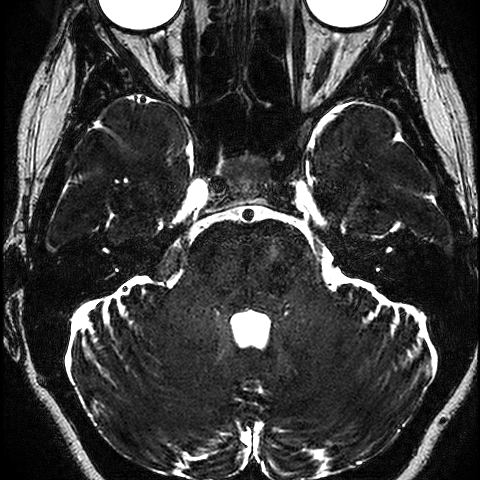
Axial MRI of the internal auditory canals at 3 T in a woman, from routine clinical care. The patient's right is on the left of the image.
High-resolution T2-weighted (DRIVE) image, slice 36/50 from the bottom; slice spacing 0.5 mm.
FINDINGS:
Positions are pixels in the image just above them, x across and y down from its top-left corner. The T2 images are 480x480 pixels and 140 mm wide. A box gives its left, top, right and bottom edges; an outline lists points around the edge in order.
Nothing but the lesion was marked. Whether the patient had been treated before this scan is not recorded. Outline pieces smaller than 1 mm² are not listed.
Vestibular schwannoma (acoustic neuroma) on the right, box (x1=150 y1=247 x2=183 y2=281). On this slice it is 12 mm along its longest axis and 7.5 mm across. It is darker than the cerebrospinal fluid.
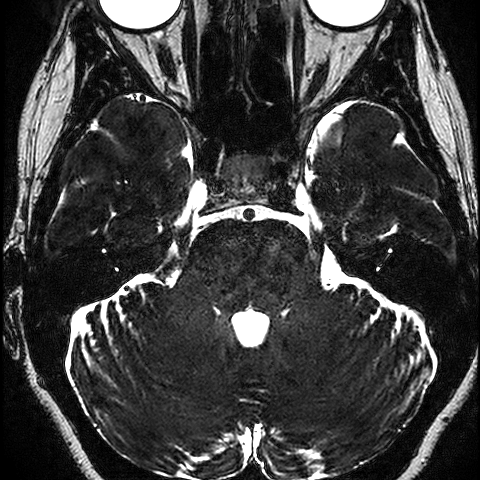
Slice 38 of 50.
The tumor on this image: outline (175,247), (170,247), (166,260), (163,262), (163,264), (160,266), (160,268), (157,270), (155,274), (155,278), (162,284), (166,284), (168,276), (174,271), (179,269), (179,258). On this slice it is 11 mm along its longest axis and 6.1 mm across. It is darker than the cerebrospinal fluid.
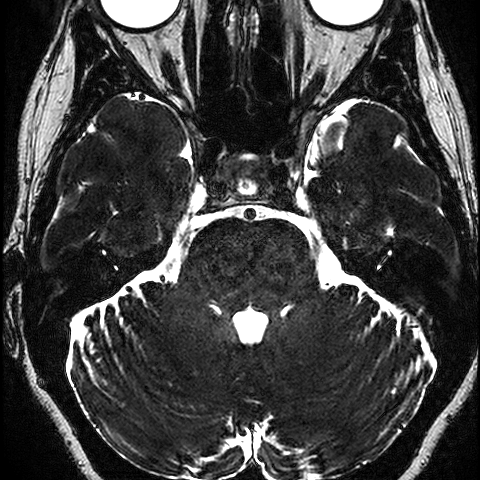
Slice 40 of 50.
The tumor on this image: box (x1=163 y1=251 x2=178 y2=274). On this slice it is 7.4 mm along its longest axis and 4.1 mm across. This is the highest slice with a tumor outline.
Summary:
These levels pass through the upper part of the tumor, which is 12 mm tall in all.